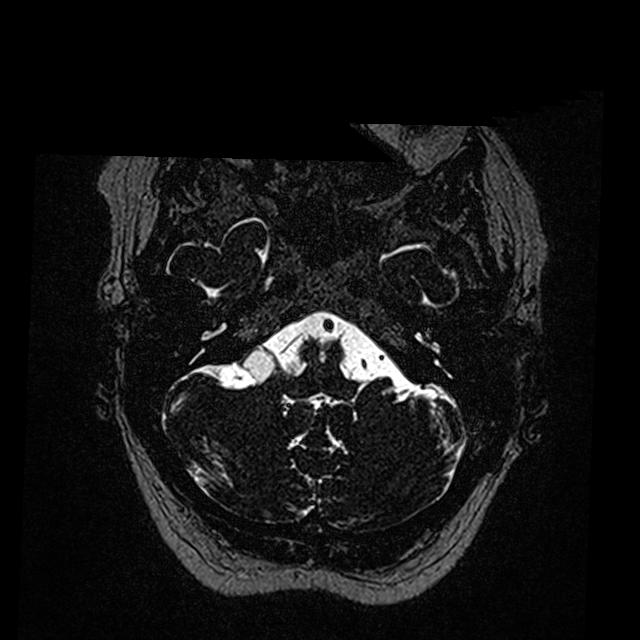
Routine MRI of the internal auditory meatuses and cerebellopontine angles, axial plane, 1.5 T, woman. The patient's left is on the viewer's right. The plane is angled, so extents across slices are measured along the stack.
Slice 26 of 72, heavily T2-weighted (0.6 mm spacing, numbered from below).
FINDINGS:
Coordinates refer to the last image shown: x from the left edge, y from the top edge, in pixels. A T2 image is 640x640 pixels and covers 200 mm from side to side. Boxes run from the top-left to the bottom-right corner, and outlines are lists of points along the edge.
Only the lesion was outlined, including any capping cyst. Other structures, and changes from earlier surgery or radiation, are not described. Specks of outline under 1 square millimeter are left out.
Right vestibular schwannoma: outline [261,345], [257,346], [248,354], [246,354], [239,362], [240,366], [251,374], [252,379], [256,384], [267,382], [277,375], [280,370], [280,363], [278,362], [277,358], [272,354], [272,352], [268,351]. On this slice it is 13 mm along its longest axis and 12 mm across.
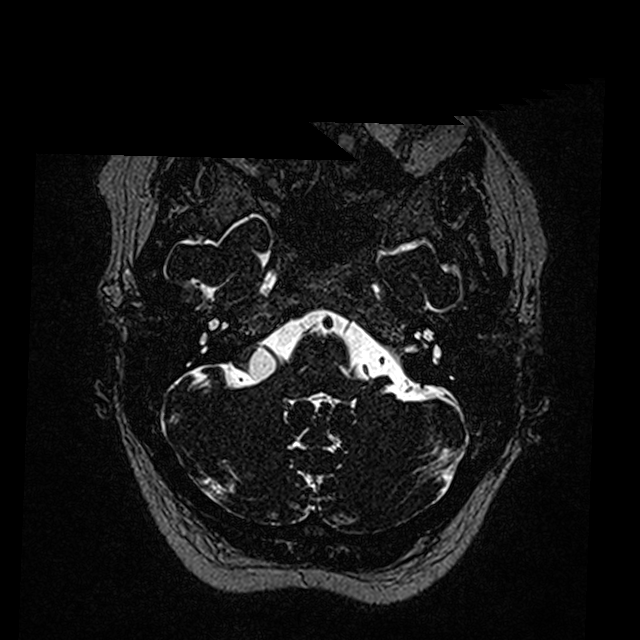
1.2 mm higher: slice 28/72.
The tumor on this image: outline [254,344], [248,347], [245,352], [238,356], [234,362], [234,368], [246,373], [255,383], [260,383], [277,371], [280,366], [280,360], [271,348]. On this slice it is 14 mm along its longest axis and 12 mm across.
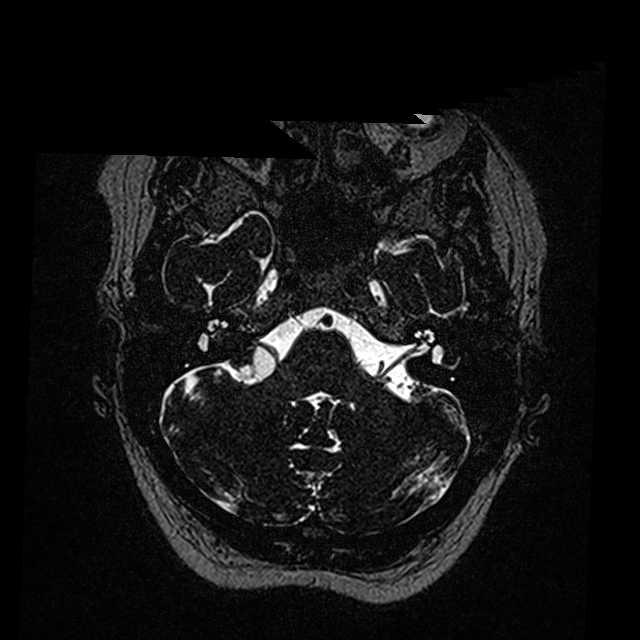
1.2 mm higher: slice 30/72.
The tumor on this image: outline [215,337], [215,341], [223,351], [229,354], [231,363], [245,386], [252,387], [266,381], [275,372], [278,355], [277,350], [240,333], [221,332]. On this slice it is 22 mm along its longest axis and 15 mm across.
Impression:
Right vestibular schwannoma, 22 x 15 mm at its widest on T2, 17 mm craniocaudally; volume 2.1 cm³.